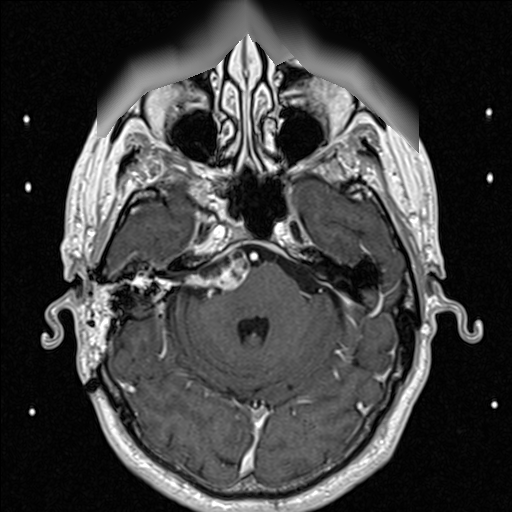
MRI through the posterior fossa, axial plane, 1.5 T. 67-year-old male patient; planning study for stereotactic radiosurgery. Anterior is up and the patient's left is on the viewer's right.
Contrast-enhanced T1-weighted 3D gradient-echo, slice 38 of 120 (counted upward, 1.5 mm apart).
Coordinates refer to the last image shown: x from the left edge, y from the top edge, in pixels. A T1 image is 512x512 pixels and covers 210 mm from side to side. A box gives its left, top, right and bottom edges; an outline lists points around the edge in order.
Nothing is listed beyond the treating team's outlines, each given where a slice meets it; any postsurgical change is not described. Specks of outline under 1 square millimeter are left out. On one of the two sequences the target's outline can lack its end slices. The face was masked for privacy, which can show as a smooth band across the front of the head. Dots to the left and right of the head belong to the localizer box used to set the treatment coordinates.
Vestibular schwannoma (acoustic neuroma) on the right, box (x1=186 y1=248 x2=251 y2=292). Longest in-plane diameter 28 mm, perpendicular width 15 mm. A large part of the lesion stays dark after contrast.
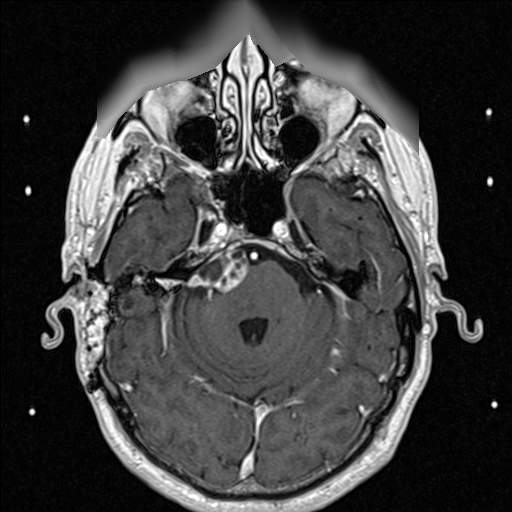
Slice 39 of 120, contrast-enhanced T1-weighted 3D gradient-echo.
Schwannoma, box (x1=187 y1=248 x2=250 y2=293). Longest in-plane diameter 28 mm, perpendicular width 15 mm.
These levels pass through the middle part of the tumor, which is 24 mm tall in all.